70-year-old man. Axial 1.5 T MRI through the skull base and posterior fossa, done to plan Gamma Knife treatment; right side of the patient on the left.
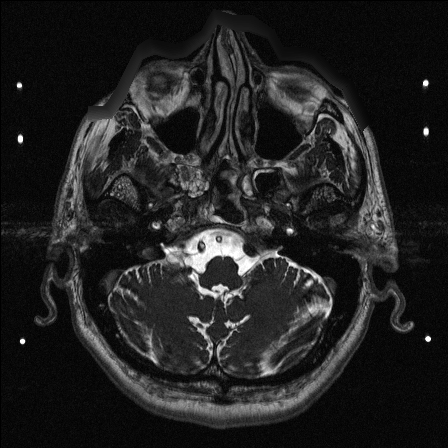
Heavily T2-weighted 3D CISS, slice 22 of 80 (counted upward, 1.5 mm apart).
Findings:
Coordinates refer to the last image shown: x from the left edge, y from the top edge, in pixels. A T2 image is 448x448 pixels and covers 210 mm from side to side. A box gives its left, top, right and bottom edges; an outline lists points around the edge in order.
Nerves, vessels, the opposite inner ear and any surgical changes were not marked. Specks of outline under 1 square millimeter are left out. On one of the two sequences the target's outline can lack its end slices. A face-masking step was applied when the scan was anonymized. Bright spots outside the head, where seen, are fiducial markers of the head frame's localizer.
On the patient's right side there is a vestibular schwannoma (acoustic neuroma): outline (191, 273), (188, 274), (173, 274), (166, 270), (164, 266), (165, 258), (170, 252), (179, 250), (182, 250), (189, 256), (191, 258), (192, 268). On this slice it is 14 mm along its longest axis and 12 mm across.
Summary:
This level passes through the lower part of a right vestibular schwannoma (acoustic neuroma) that spans 28 mm from bottom to top.